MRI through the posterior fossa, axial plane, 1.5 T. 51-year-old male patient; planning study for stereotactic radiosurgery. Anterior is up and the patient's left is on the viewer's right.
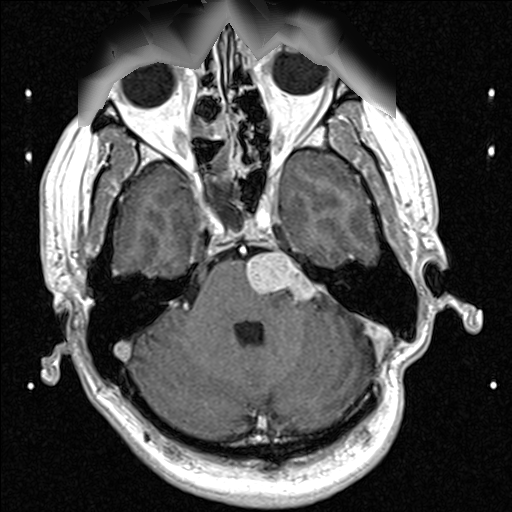
T1-weighted with contrast, slice 31 of 120 (counted upward, 1.5 mm apart).
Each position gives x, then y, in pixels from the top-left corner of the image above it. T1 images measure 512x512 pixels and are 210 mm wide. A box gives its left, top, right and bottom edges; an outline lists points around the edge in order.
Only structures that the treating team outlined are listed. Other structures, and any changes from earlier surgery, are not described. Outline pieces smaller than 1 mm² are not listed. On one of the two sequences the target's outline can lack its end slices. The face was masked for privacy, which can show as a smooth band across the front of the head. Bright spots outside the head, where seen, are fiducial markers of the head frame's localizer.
There is a left-sided vestibular schwannoma (acoustic neuroma), box x1=246, y1=252, x2=317, y2=301. Longest in-plane diameter 31 mm, perpendicular width 19 mm. It enhances strongly and fairly evenly.
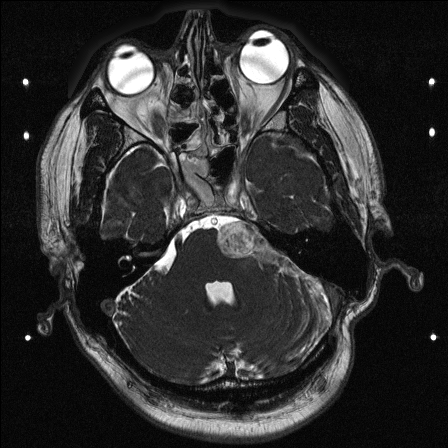
Nearly the same level, thin-slice T2-weighted CISS, slice 21/80.
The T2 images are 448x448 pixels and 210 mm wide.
Tumor: box x1=217, y1=221, x2=278, y2=264. Longest in-plane diameter 31 mm, perpendicular width 19 mm. Compared with the bright fluid it appears gray.
This level passes through the middle part of the tumor, which is 26 mm tall in all.